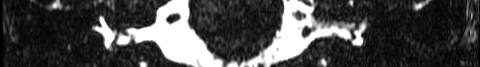
Coronal 3 T MRI through the temporal bones and posterior fossa of a male patient; standard radiological display.
Thin-slice T2-weighted, slice 40 of 85 (counted from the front, 0.3 mm apart).
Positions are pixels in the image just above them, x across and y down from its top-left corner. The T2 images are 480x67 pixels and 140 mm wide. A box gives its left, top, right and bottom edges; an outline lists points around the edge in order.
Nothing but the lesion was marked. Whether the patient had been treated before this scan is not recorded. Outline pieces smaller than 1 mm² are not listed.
On the patient's left side there is a vestibular schwannoma: box [304, 26, 314, 36]. Longest in-plane diameter 3.7 mm, perpendicular width 2.6 mm.
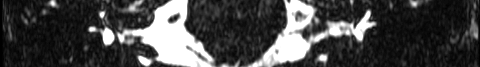
Slice 44 of 85.
Tumor: box [303, 22, 327, 41]. Longest in-plane diameter 7.7 mm, perpendicular width 4.7 mm.
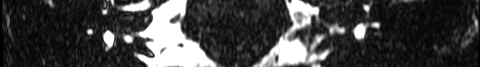
Slice 48 of 85.
Tumor: outline (317, 16), (312, 16), (311, 23), (303, 27), (298, 33), (295, 34), (295, 37), (298, 38), (305, 47), (310, 47), (310, 45), (315, 44), (314, 40), (317, 35), (329, 31), (328, 27), (324, 23), (319, 23), (317, 21), (318, 18). Longest in-plane diameter 10 mm, perpendicular width 8.6 mm.
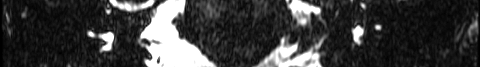
Slice 52 of 85.
Tumor: outline (321, 15), (312, 15), (311, 22), (307, 27), (297, 27), (289, 32), (287, 44), (295, 44), (297, 46), (292, 51), (299, 53), (308, 52), (314, 44), (320, 44), (320, 39), (323, 35), (330, 34), (329, 29), (321, 21), (323, 18). Longest in-plane diameter 13 mm, perpendicular width 9.6 mm. Its signal is lower than that of CSF on this sequence.
These levels pass through the front part of a left vestibular schwannoma that spans 14 mm from front to back.